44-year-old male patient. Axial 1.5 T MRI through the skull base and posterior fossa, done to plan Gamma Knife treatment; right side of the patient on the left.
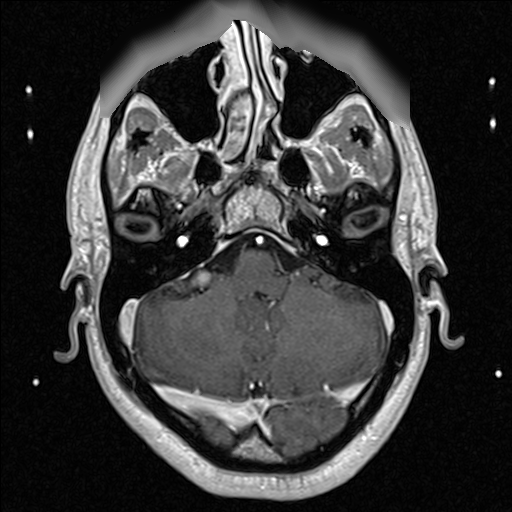
Slice 31 of 120, contrast-enhanced T1-weighted 3D gradient-echo (1.5 mm spacing, numbered from below).
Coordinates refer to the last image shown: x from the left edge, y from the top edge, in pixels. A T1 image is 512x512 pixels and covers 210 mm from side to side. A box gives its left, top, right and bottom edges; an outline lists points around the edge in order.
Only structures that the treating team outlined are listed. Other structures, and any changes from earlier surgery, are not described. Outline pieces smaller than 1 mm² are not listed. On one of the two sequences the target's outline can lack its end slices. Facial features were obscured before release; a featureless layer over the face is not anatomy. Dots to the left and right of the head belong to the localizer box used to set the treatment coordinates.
Right vestibular schwannoma: box [192, 271, 212, 286]. It measures 8.5 x 6.4 mm on this slice (longest diameter and the width at right angles to it). It enhances and is brighter than brain. The tumor's outline begins on this slice and continues upward.
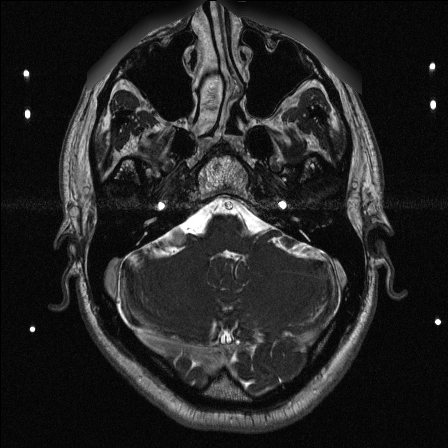
Nearly the same level, CISS, slice 24/80.
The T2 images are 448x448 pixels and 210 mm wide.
The tumor on this image: box [167, 230, 187, 247]. It measures 10 x 7.7 mm on this slice (longest diameter and the width at right angles to it). Compared with the bright fluid it appears gray.
The right cochlea: box [146, 217, 156, 225].
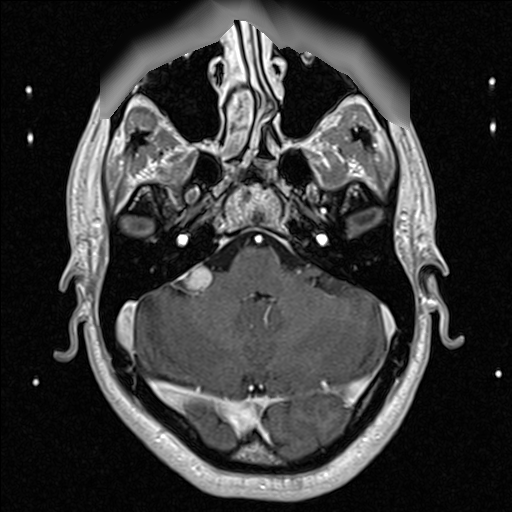
Contrast-enhanced T1-weighted 3D gradient-echo, one slice higher (32/120).
The tumor on this image: box [185, 267, 213, 291]. It measures 12 x 9.5 mm on this slice (longest diameter and the width at right angles to it). Enhancement is strong and mostly uniform.
The right cochlea: box [168, 253, 178, 263].
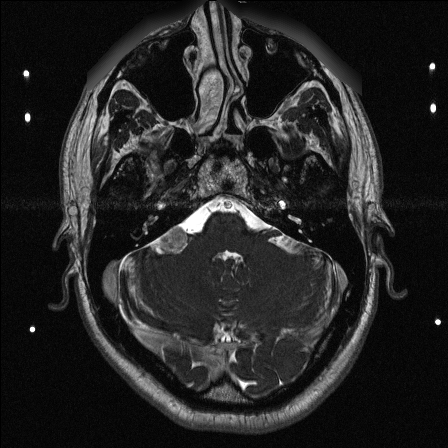
Nearly the same level, CISS, slice 25/80.
The tumor on this image: box [162, 227, 188, 251]. It measures 12 x 11 mm on this slice (longest diameter and the width at right angles to it). Its signal is lower than that of CSF on this sequence.
The right cochlea: box [149, 216, 158, 225].
These levels pass through the lower part of the tumor, which is 15 mm tall in all.
At their closest over all slices, the outlines of the tumor and the cochlea are 1.5 mm apart.